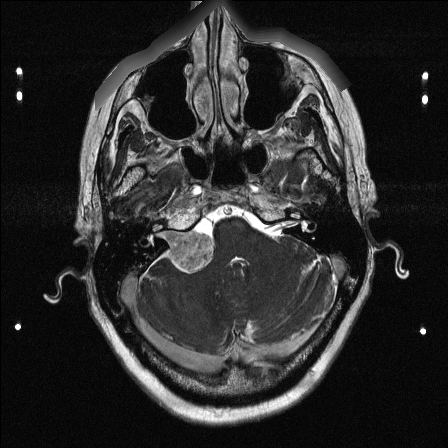
Axial MRI of the head at 1.5 T in a 61-year-old female patient, acquired for Gamma Knife radiosurgery planning. The patient's right is on the left of the image.
Heavily T2-weighted 3D CISS, slice 26 of 80 (counted upward, 1.5 mm apart).
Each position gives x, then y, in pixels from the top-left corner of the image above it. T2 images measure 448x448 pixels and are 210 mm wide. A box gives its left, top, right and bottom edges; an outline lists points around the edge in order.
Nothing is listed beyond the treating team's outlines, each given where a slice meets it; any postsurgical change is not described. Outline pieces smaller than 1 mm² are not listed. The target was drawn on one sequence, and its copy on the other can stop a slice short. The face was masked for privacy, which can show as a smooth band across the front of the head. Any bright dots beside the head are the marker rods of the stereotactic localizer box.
On the patient's right side there is a vestibular schwannoma: outline (212,258), (207,264), (196,271), (182,269), (173,258), (164,233), (194,231), (207,235), (213,240). Longest in-plane diameter 25 mm, perpendicular width 19 mm. Compared with the bright fluid it appears gray.
Right cochlea: box (x1=152 y1=224 x2=163 y2=231).
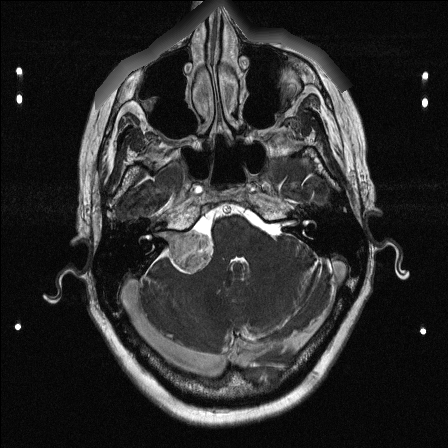
Next slice up, heavily T2-weighted 3D CISS (27 of 80).
The tumor on this image: outline (210,260), (204,267), (195,272), (182,270), (171,258), (167,236), (170,233), (195,230), (205,235), (213,244). Longest in-plane diameter 23 mm, perpendicular width 20 mm.
Right cochlea: box (x1=155 y1=227 x2=160 y2=230).
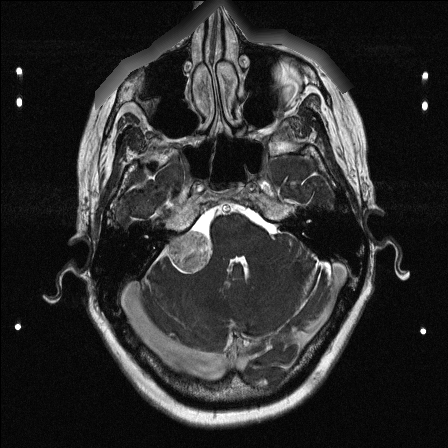
Next slice up, heavily T2-weighted 3D CISS (28 of 80).
The tumor on this image: outline (210,242), (212,251), (209,261), (202,269), (195,272), (181,269), (174,264), (170,257), (169,249), (171,239), (192,231), (201,233). Longest in-plane diameter 20 mm, perpendicular width 20 mm.
These levels pass through the middle part of the tumor, which is 20 mm tall in all.
The shortest distance from the tumor to the cochlea, over all slices, is 2.2 mm.